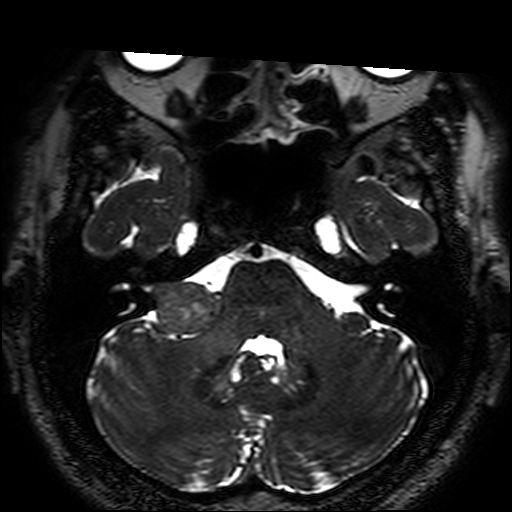
Axial MRI of the internal auditory canals at 3 T in a male patient, from routine clinical care. The patient's right is on the left of the image.
High-resolution T2-weighted (DRIVE), slice 40 of 75 (counted upward, 0.5 mm apart).
FINDINGS:
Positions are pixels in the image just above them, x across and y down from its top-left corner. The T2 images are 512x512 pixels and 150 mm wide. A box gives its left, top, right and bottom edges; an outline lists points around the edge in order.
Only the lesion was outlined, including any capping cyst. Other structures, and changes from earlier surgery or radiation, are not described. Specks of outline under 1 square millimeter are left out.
There is a right-sided acoustic neuroma (vestibular schwannoma), outline [155, 286], [153, 294], [157, 298], [157, 315], [167, 330], [196, 332], [209, 326], [213, 313], [214, 295], [208, 293], [203, 286], [182, 281], [165, 282]. On this slice it is 20 mm along its longest axis and 17 mm across. Compared with the bright fluid it appears gray.
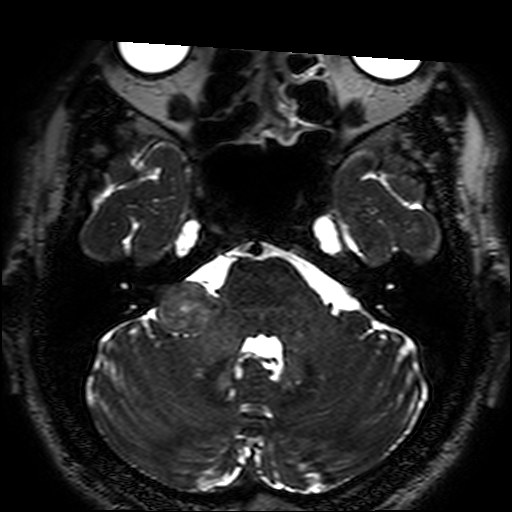
Slice 42 of 75, 1 mm higher.
The tumor on this image: outline [158, 289], [160, 303], [157, 306], [157, 314], [160, 321], [169, 329], [195, 332], [213, 322], [221, 314], [221, 301], [209, 296], [205, 288], [196, 282], [177, 282]. On this slice it is 20 mm along its longest axis and 16 mm across.
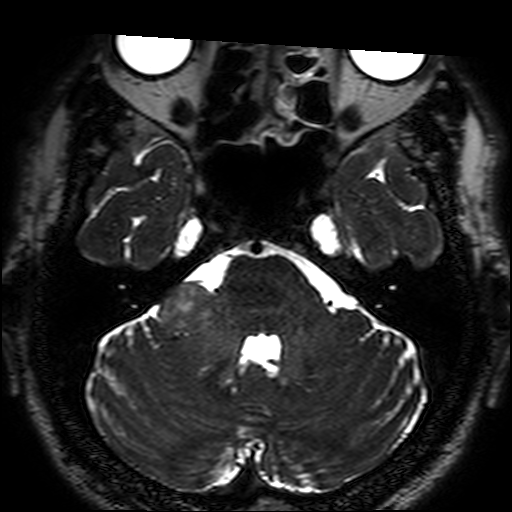
Slice 44 of 75, 1 mm higher.
The tumor on this image: outline [180, 282], [172, 288], [163, 300], [159, 316], [163, 324], [174, 332], [195, 332], [214, 320], [215, 300], [202, 285]. On this slice it is 17 mm along its longest axis and 15 mm across. Compared with the bright fluid it appears gray.
Impression:
These levels pass through the middle part of a right acoustic neuroma (vestibular schwannoma) that spans 16 mm from bottom to top.